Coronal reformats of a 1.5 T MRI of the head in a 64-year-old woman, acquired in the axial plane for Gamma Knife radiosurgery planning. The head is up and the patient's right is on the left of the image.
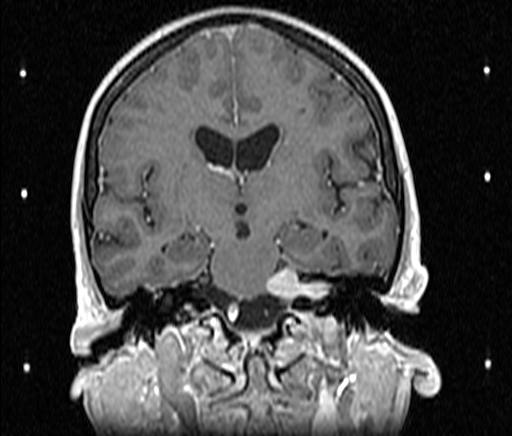
Contrast-enhanced T1-weighted 3D gradient-echo, coronal plane 1 of 3, front to back.
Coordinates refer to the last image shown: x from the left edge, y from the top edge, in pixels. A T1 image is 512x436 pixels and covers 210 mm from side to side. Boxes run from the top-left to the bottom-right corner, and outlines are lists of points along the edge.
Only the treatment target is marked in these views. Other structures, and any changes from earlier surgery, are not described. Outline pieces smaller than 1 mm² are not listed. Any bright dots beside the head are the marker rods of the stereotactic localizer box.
Left vestibular schwannoma: box left=267, top=267, right=329, bottom=302. Transverse 25 mm, craniocaudal 14 mm in this plane. It enhances strongly and fairly evenly.
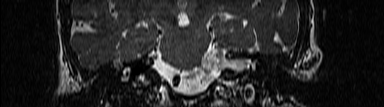
High-resolution T2-weighted, same coronal plane.
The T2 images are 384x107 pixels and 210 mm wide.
Schwannoma, box left=201, top=48, right=248, bottom=74. Transverse 26 mm, craniocaudal 14 mm in this plane.
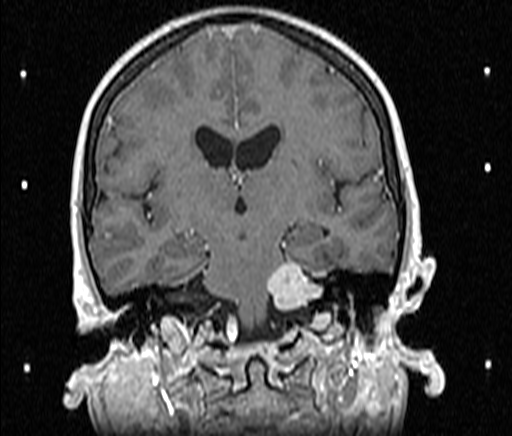
Contrast-enhanced T1-weighted 3D gradient-echo, coronal plane 2 of 3, front to back.
Schwannoma, box left=266, top=262, right=323, bottom=313. Transverse 23 mm, craniocaudal 21 mm in this plane. It enhances strongly and fairly evenly.
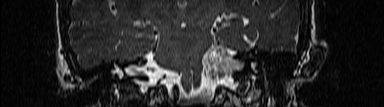
High-resolution T2-weighted, same coronal plane.
Schwannoma, box left=201, top=44, right=243, bottom=82. Transverse 23 mm, craniocaudal 21 mm in this plane.
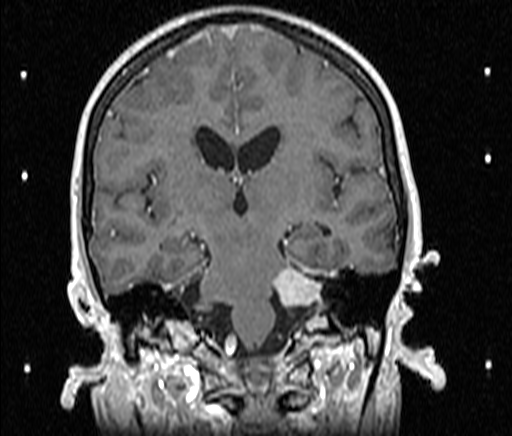
Contrast-enhanced T1-weighted 3D gradient-echo, coronal plane 3 of 3, front to back.
Schwannoma, box left=274, top=266, right=321, bottom=307. Transverse 19 mm, craniocaudal 17 mm in this plane. It enhances strongly and fairly evenly.
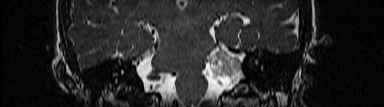
High-resolution T2-weighted, same coronal plane.
Schwannoma, box left=207, top=47, right=242, bottom=78. Transverse 19 mm, craniocaudal 17 mm in this plane.
Overall extent on T1: 26 mm transverse, 17 mm anteroposterior, 21 mm craniocaudal. Volume 3.0 cm³.